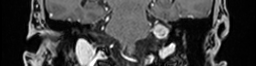
Routine MRI of the internal auditory meatuses and cerebellopontine angles, coronal plane, 1.5 T, man. The patient's left is on the viewer's right. The slices were reformatted from a 3D acquisition.
Slice 18 of 30, contrast-enhanced T1-weighted (0.8 mm spacing, numbered from anterior to posterior).
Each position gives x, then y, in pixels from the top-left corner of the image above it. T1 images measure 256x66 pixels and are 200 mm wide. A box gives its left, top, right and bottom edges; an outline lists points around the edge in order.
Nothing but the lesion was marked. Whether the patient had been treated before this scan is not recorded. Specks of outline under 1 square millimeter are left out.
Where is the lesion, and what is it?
On the patient's left side there is a vestibular schwannoma: outline (x=157, y=24), (x=154, y=27), (x=152, y=33), (x=158, y=39), (x=166, y=38), (x=170, y=32), (x=169, y=29), (x=166, y=28), (x=165, y=26), (x=163, y=26), (x=162, y=24). On this slice it is 14 mm along its longest axis and 12 mm across. It is bright after contrast.
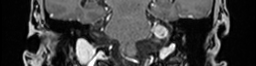
Slice 19 of 30, 0.8 mm further back.
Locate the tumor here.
The tumor on this image: outline (x=154, y=27), (x=153, y=34), (x=157, y=38), (x=159, y=38), (x=159, y=39), (x=167, y=38), (x=167, y=35), (x=169, y=34), (x=167, y=28), (x=165, y=28), (x=164, y=26), (x=161, y=26), (x=161, y=24), (x=158, y=24), (x=156, y=27). On this slice it is 13 mm along its longest axis and 11 mm across. It enhances and is brighter than brain.
These levels pass through the middle part of the tumor, which measures 13 mm from front to back in all.